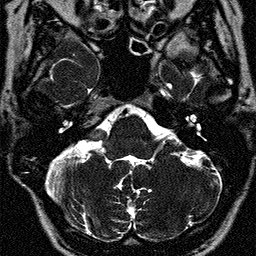
Routine MRI of the internal auditory meatuses and cerebellopontine angles, axial plane, 1 T, female patient. The patient's left is on the viewer's right.
Slice 12 of 36, thin-slice T2-weighted (0.7 mm spacing, numbered from below).
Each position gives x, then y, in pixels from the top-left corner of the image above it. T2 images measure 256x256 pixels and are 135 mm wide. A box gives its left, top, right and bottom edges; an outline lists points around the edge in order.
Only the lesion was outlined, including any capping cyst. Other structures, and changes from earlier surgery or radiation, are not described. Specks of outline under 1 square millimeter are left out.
Vestibular schwannoma on the right, box x1=88, y1=129, x2=108, y2=145. It measures 12 x 8.2 mm on this slice (longest diameter and the width at right angles to it). Compared with the bright fluid it appears gray.
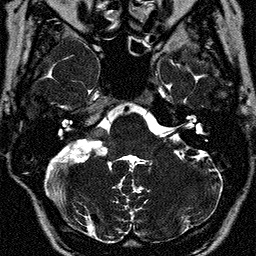
Slice 14 of 36, 1.4 mm higher.
Tumor: box x1=84, y1=127, x2=110, y2=146. It measures 15 x 9.5 mm on this slice (longest diameter and the width at right angles to it). Compared with the bright fluid it appears gray.
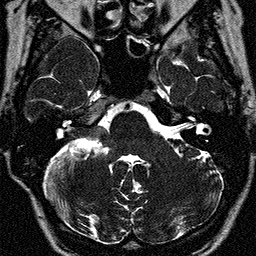
Slice 16 of 36, 1.4 mm higher.
Tumor: outline (x=70, y=131), (x=77, y=138), (x=86, y=137), (x=86, y=139), (x=89, y=141), (x=99, y=141), (x=104, y=146), (x=109, y=147), (x=112, y=150), (x=117, y=149), (x=117, y=145), (x=114, y=140), (x=111, y=138), (x=109, y=133), (x=101, y=126), (x=93, y=126), (x=89, y=128), (x=76, y=127), (x=71, y=129). It measures 26 x 10 mm on this slice (longest diameter and the width at right angles to it). Compared with the bright fluid it appears gray.
Largest axial size 26 x 10 mm, craniocaudal extent 15 mm, volume 1.0 cm³ (from the T2 outlines on all slices).